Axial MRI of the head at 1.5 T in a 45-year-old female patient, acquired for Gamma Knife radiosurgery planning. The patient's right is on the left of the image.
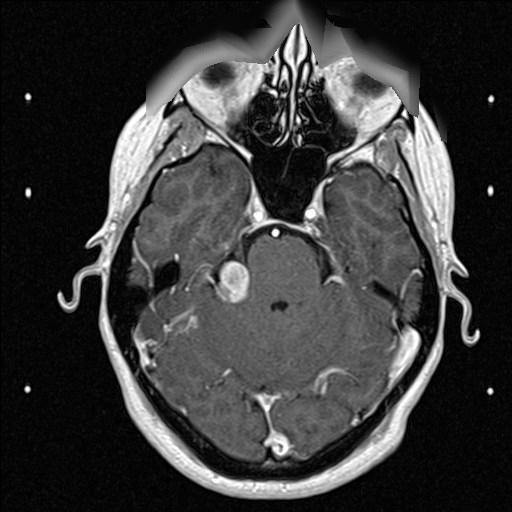
Slice 39 of 120, post-gadolinium T1-weighted (1.5 mm spacing, numbered from below).
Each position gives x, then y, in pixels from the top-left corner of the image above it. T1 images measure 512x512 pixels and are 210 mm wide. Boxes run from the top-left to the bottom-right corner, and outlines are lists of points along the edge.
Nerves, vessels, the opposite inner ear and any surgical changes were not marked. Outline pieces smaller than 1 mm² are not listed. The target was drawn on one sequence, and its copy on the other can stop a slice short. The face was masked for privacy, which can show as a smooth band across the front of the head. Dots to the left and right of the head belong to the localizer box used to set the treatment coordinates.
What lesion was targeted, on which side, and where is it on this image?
There is a right-sided vestibular schwannoma (acoustic neuroma), outline [237,303], [229,301], [220,291], [218,284], [222,270], [225,263], [232,261], [244,265], [248,271], [250,277], [247,296]. It measures 17 x 13 mm on this slice (longest diameter and the width at right angles to it). The lesion enhances.
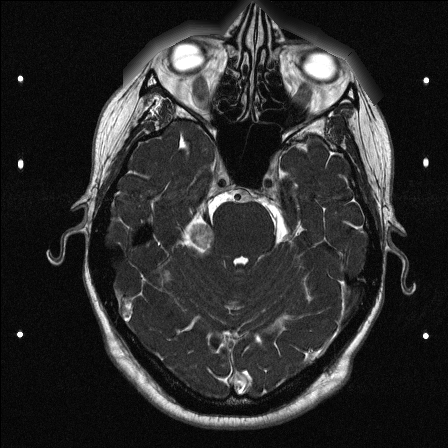
High-resolution T2-weighted (CISS) image at about the same level (slice 35 of 80).
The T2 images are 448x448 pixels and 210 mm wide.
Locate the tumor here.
Schwannoma, outline [200,223], [205,224], [210,226], [213,231], [214,235], [211,249], [208,252], [205,254], [198,252], [189,240], [189,233], [193,226]. It measures 15 x 12 mm on this slice (longest diameter and the width at right angles to it).
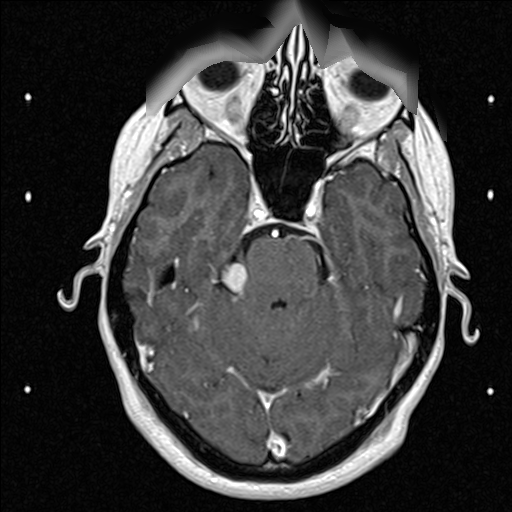
Post-gadolinium T1-weighted, one slice higher (40/120).
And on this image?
Schwannoma, outline [234,292], [221,279], [221,273], [225,267], [230,264], [240,264], [243,265], [246,268], [247,274], [247,280], [243,289], [240,293]. It measures 13 x 11 mm on this slice (longest diameter and the width at right angles to it). It enhances and is brighter than brain.
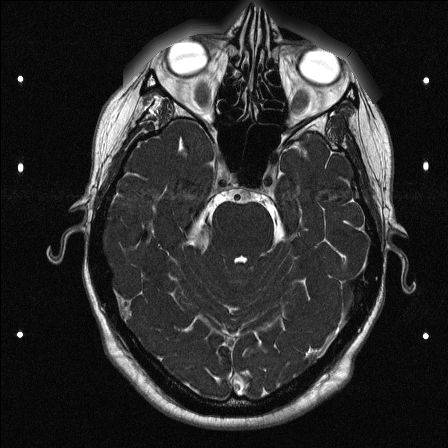
High-resolution T2-weighted (CISS) image at about the same level (slice 36 of 80).
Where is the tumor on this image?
Schwannoma, outline [210,232], [208,240], [205,243], [199,242], [195,235], [198,229], [201,227], [207,228]. It measures 7.8 x 6.7 mm on this slice (longest diameter and the width at right angles to it). It is darker than the cerebrospinal fluid.
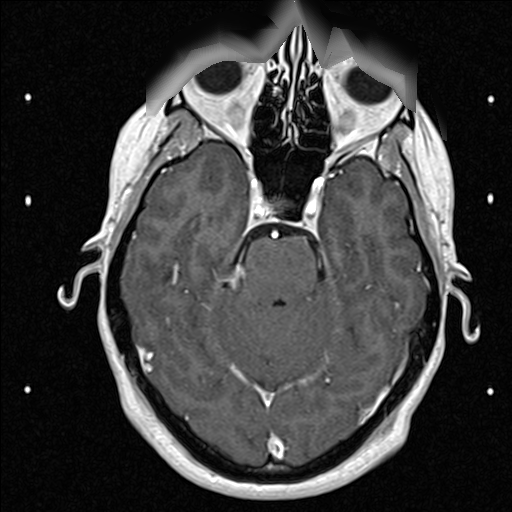
Post-gadolinium T1-weighted, one slice higher (41/120).
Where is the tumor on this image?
Schwannoma, box {"left": 233, "top": 270, "right": 241, "bottom": 279}. It measures 4.3 x 3 mm on this slice (longest diameter and the width at right angles to it). It enhances and is brighter than brain. The tumor's outline ends on this slice.
These levels pass through the upper part of a right vestibular schwannoma (acoustic neuroma) that spans 20 mm from bottom to top.